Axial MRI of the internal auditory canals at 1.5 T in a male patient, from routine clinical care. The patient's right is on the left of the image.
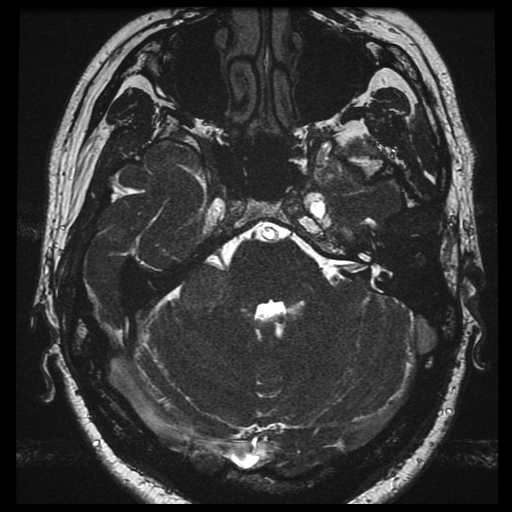
High-resolution T2-weighted (FIESTA) image, slice 41/64 from the bottom; slice spacing 0.5 mm.
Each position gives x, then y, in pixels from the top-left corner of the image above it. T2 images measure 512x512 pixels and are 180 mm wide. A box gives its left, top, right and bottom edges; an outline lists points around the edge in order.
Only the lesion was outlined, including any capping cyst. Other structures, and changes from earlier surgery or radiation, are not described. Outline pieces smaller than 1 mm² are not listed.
Vestibular schwannoma (acoustic neuroma) on the right, outline (x=208, y=263), (x=200, y=263), (x=194, y=267), (x=181, y=290), (x=181, y=305), (x=184, y=311), (x=192, y=317), (x=204, y=318), (x=214, y=315), (x=225, y=309), (x=232, y=299), (x=233, y=284), (x=230, y=275). On this slice it is 20 mm along its longest axis and 18 mm across. Its signal is lower than that of CSF on this sequence.
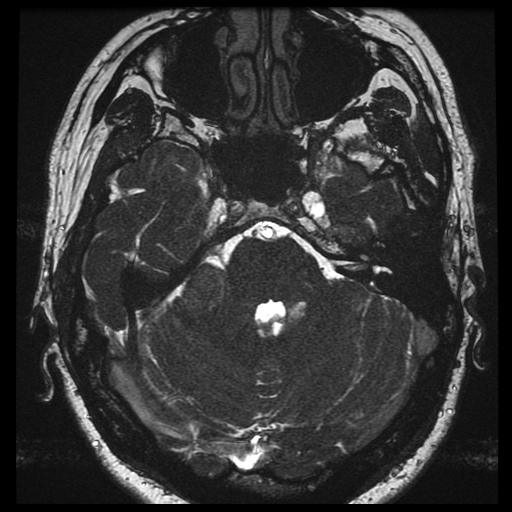
1 mm higher: slice 43/64.
Tumor: outline (x=201, y=263), (x=195, y=268), (x=184, y=285), (x=181, y=295), (x=181, y=306), (x=186, y=313), (x=196, y=316), (x=210, y=316), (x=222, y=307), (x=227, y=293), (x=227, y=280), (x=219, y=268), (x=209, y=263). On this slice it is 20 mm along its longest axis and 16 mm across.
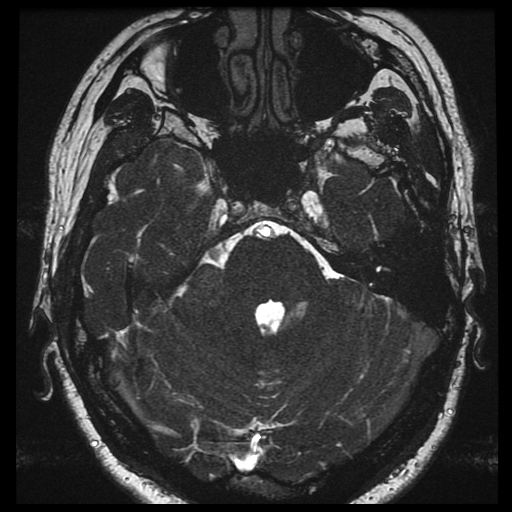
1 mm higher: slice 45/64.
Tumor: outline (x=204, y=263), (x=199, y=266), (x=189, y=278), (x=186, y=293), (x=189, y=299), (x=203, y=308), (x=213, y=309), (x=217, y=307), (x=224, y=298), (x=225, y=279), (x=219, y=268). On this slice it is 16 mm along its longest axis and 14 mm across.
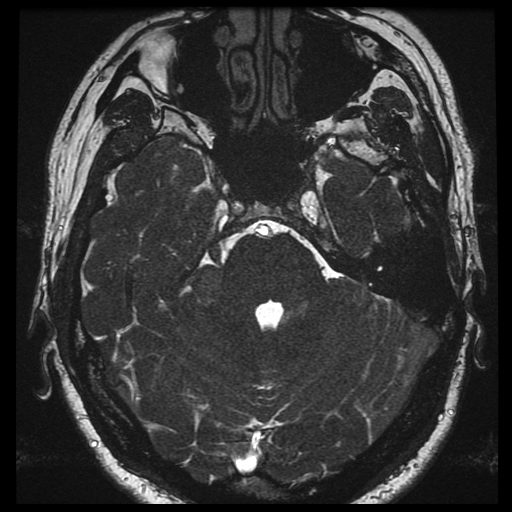
1 mm higher: slice 47/64.
Tumor: outline (x=203, y=264), (x=192, y=279), (x=191, y=289), (x=196, y=300), (x=199, y=302), (x=211, y=303), (x=217, y=300), (x=221, y=293), (x=223, y=271), (x=218, y=266), (x=214, y=266), (x=212, y=264). On this slice it is 14 mm along its longest axis and 11 mm across. Compared with the bright fluid it appears gray.
These levels pass through the upper part of a right vestibular schwannoma (acoustic neuroma) that spans 20 mm from bottom to top.